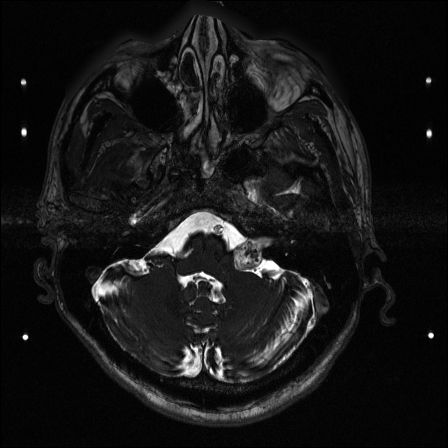
Stereotactic planning MRI (3 T), axial, 56-year-old man. Standard radiological display.
Thin-slice T2-weighted CISS, slice 24 of 70 (counted upward, 1.5 mm apart).
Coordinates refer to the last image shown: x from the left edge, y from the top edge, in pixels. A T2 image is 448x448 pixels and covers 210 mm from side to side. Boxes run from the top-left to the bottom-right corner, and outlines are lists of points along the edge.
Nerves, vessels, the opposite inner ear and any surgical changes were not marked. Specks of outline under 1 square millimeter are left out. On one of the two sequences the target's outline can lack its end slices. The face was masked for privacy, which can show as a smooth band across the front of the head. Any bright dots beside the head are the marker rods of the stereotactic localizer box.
There is a left-sided vestibular schwannoma, outline (268 241), (267 245), (262 250), (262 261), (257 268), (245 272), (239 271), (236 269), (234 265), (234 257), (242 245), (251 239), (261 237), (265 238). It measures 20 x 13 mm on this slice (longest diameter and the width at right angles to it). It is darker than the cerebrospinal fluid.
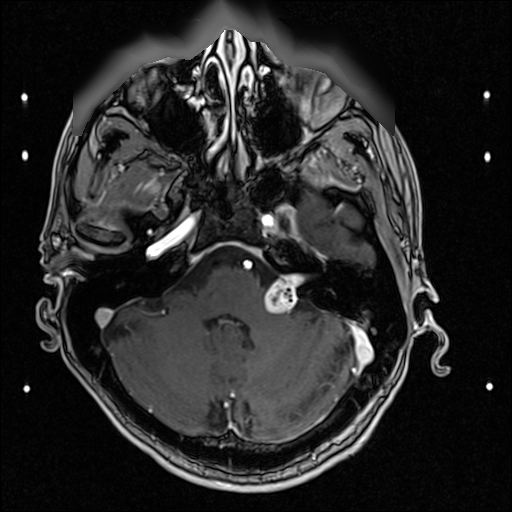
Contrast-enhanced T1-weighted image at about the same level (slice 31 of 120).
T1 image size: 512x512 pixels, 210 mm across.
The tumor on this image: outline (304 278), (303 281), (296 288), (297 301), (291 310), (278 314), (267 311), (265 306), (264 297), (274 283), (285 275), (299 274). It measures 20 x 13 mm on this slice (longest diameter and the width at right angles to it). The enhancement is patchy, and part of the lesion stays darker.
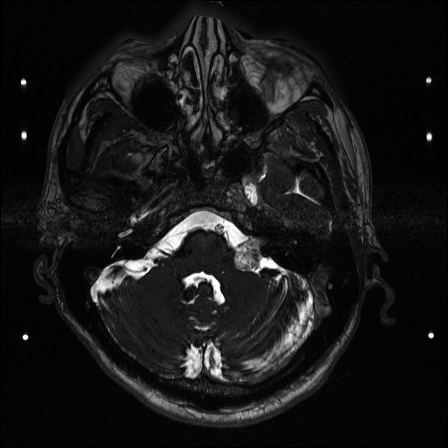
Next slice up, thin-slice T2-weighted CISS (25 of 70).
The tumor on this image: outline (261 241), (262 249), (260 252), (262 259), (260 264), (249 271), (242 270), (237 268), (234 260), (234 256), (236 252), (241 248), (244 243), (253 238). It measures 17 x 12 mm on this slice (longest diameter and the width at right angles to it).
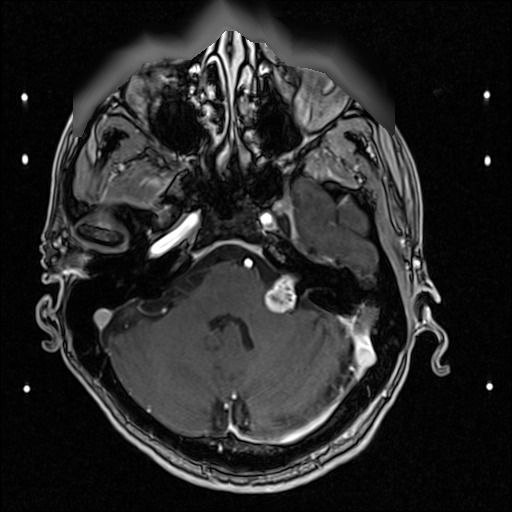
Contrast-enhanced T1-weighted image at about the same level (slice 32 of 120).
The tumor on this image: outline (273 312), (268 309), (265 304), (265 295), (268 291), (272 289), (276 281), (286 275), (288 275), (294 280), (296 300), (294 306), (281 313). It measures 16 x 13 mm on this slice (longest diameter and the width at right angles to it). Enhancement is heterogeneous, with some poorly enhancing parts.
The tumor is at its widest on T1 slice 31: 20 x 13 mm. Over all slices it is 14 mm tall, with a volume of 1.4 cm³.